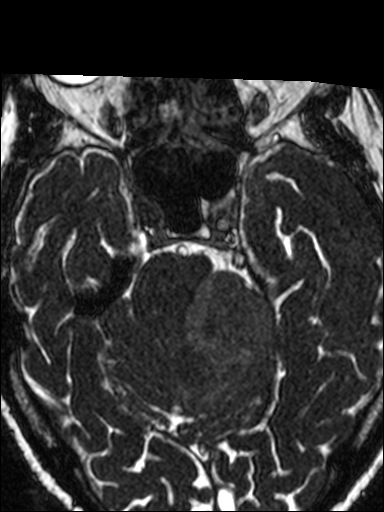
Axial MRI of the internal auditory canals at 1.5 T in a male patient, from routine clinical care. The patient's right is on the left of the image.
Heavily T2-weighted 3D CISS image, slice 65/88 from the bottom; slice spacing 0.7 mm.
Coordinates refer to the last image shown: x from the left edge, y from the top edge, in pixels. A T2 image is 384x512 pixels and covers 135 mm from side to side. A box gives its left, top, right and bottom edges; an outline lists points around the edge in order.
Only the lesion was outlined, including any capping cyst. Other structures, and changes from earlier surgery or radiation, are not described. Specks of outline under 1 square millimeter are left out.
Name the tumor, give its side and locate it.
On the patient's left side there is a vestibular schwannoma (acoustic neuroma): outline (206,275), (186,310), (185,334), (190,349), (224,368), (260,364), (275,347), (272,306), (243,284), (242,276), (234,272). It measures 36 x 32 mm on this slice (longest diameter and the width at right angles to it). Compared with the bright fluid it appears gray.
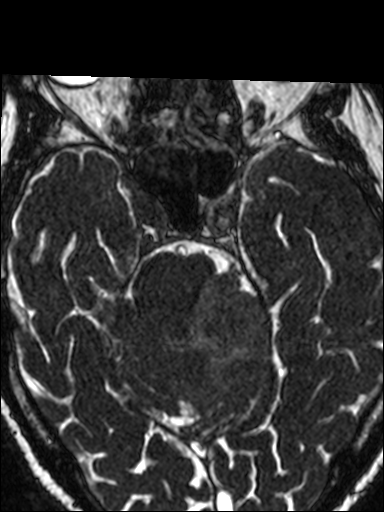
Slice 67 of 88.
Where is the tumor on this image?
Tumor: outline (231,264), (226,274), (209,277), (199,289), (190,317), (190,346), (200,359), (212,364), (263,361), (271,340), (269,320), (258,301), (240,289), (236,265). It measures 36 x 30 mm on this slice (longest diameter and the width at right angles to it). Its signal is lower than that of CSF on this sequence.
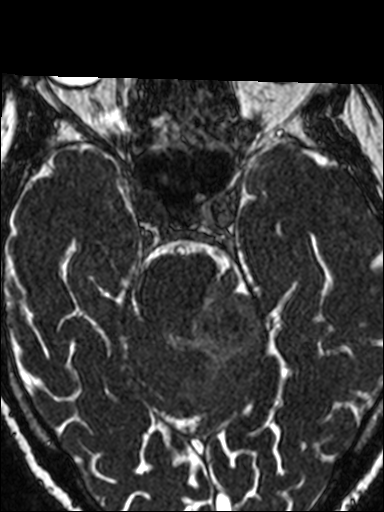
Slice 69 of 88.
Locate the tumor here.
Tumor: outline (233,269), (227,269), (219,280), (208,285), (205,303), (198,317), (199,340), (209,350), (222,355), (253,350), (262,343), (264,337), (263,326), (254,306), (246,296), (234,293), (238,275). It measures 30 x 24 mm on this slice (longest diameter and the width at right angles to it). It is darker than the cerebrospinal fluid.
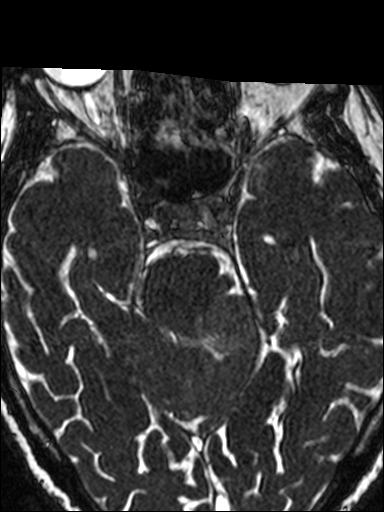
Slice 71 of 88.
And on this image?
Tumor: outline (224,274), (210,286), (211,303), (206,311), (203,328), (208,343), (220,352), (239,352), (249,349), (255,339), (251,306), (246,298), (229,294), (235,282), (231,274). It measures 28 x 18 mm on this slice (longest diameter and the width at right angles to it).
These levels pass through the upper part of a left vestibular schwannoma (acoustic neuroma) that spans 43 mm from bottom to top.